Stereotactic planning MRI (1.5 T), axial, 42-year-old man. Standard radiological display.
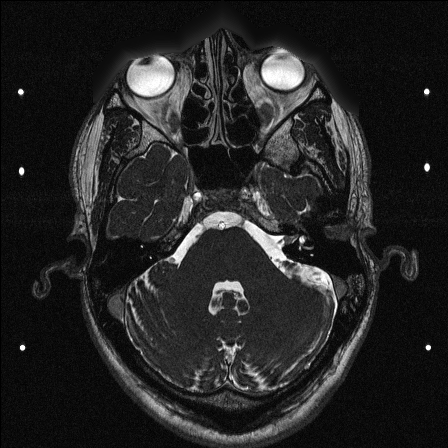
Heavily T2-weighted 3D CISS image, slice 23/80 from the bottom; slice spacing 1 mm.
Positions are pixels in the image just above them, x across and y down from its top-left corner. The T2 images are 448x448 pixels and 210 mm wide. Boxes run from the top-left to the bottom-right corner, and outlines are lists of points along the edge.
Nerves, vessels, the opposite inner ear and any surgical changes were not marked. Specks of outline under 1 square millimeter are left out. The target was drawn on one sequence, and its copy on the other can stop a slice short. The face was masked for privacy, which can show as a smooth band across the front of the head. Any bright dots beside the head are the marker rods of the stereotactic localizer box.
Left acoustic neuroma (vestibular schwannoma): box [284, 236, 292, 244]. On this slice it is 3.9 mm along its longest axis and 3.6 mm across.
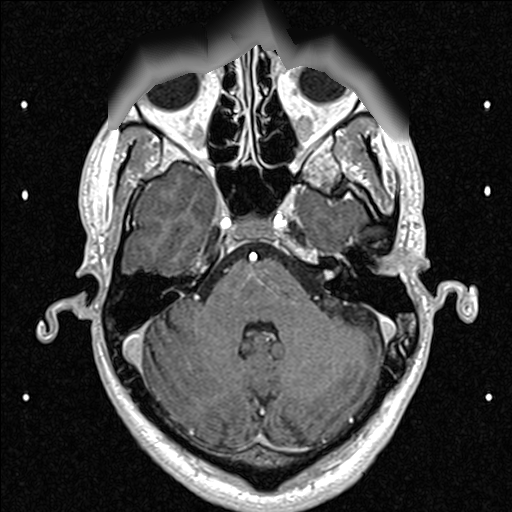
Nearly the same level, contrast-enhanced T1-weighted 3D gradient-echo, slice 41/160.
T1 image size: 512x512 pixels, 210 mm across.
Schwannoma, box [325, 270, 334, 280]. On this slice it is 4.2 mm along its longest axis and 4 mm across. It enhances and is brighter than brain.
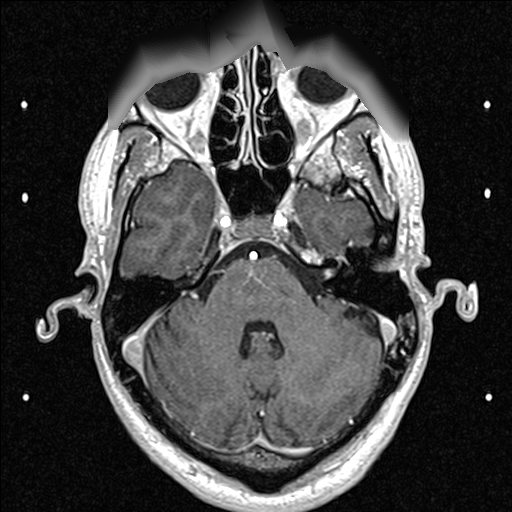
Next slice up, contrast-enhanced T1-weighted 3D gradient-echo (42 of 160).
Schwannoma, box [326, 269, 330, 278]. On this slice it is 3.5 mm along its longest axis and 1.7 mm across. It enhances and is brighter than brain. This slice clips the upper edge of the tumor.
These levels pass through the upper part of a left acoustic neuroma (vestibular schwannoma) that spans 5 mm from bottom to top.